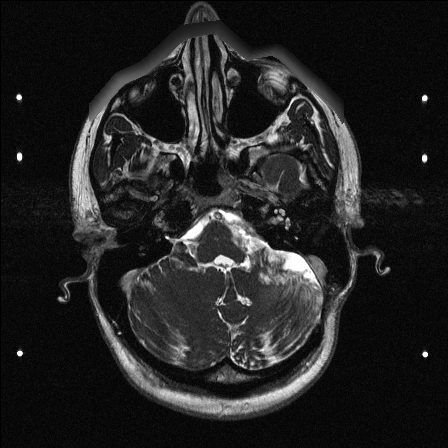
Axial MRI of the head at 1.5 T in a 27-year-old woman, acquired for Gamma Knife radiosurgery planning. The patient's right is on the left of the image.
High-resolution T2-weighted (CISS) image, slice 25/80 from the bottom; slice spacing 1.5 mm.
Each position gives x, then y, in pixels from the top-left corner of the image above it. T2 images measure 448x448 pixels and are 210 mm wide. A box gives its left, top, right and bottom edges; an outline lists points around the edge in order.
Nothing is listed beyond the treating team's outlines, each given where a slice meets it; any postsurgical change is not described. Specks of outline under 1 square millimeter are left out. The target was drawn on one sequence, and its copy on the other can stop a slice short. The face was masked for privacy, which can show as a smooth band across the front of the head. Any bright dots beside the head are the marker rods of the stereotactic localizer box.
Left vestibular schwannoma (acoustic neuroma): outline [260,238], [254,237], [247,233], [238,225], [240,225], [241,222], [242,221], [246,222], [259,233]. It measures 12 x 4.4 mm on this slice (longest diameter and the width at right angles to it). Its signal is lower than that of CSF on this sequence.
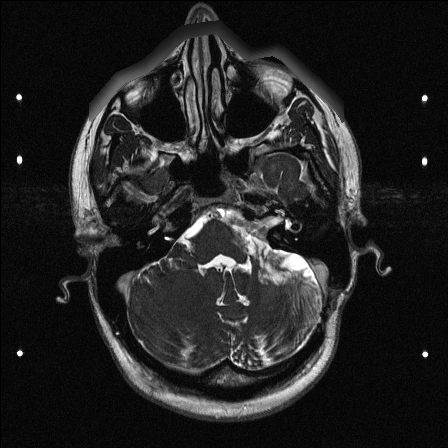
High-resolution T2-weighted (CISS), one slice higher (26/80).
Tumor: outline [266,242], [261,241], [252,236], [241,228], [228,225], [226,223], [227,221], [232,217], [243,218], [253,223], [265,227], [267,229], [265,236], [266,239]. It measures 21 x 7.6 mm on this slice (longest diameter and the width at right angles to it). Compared with the bright fluid it appears gray.
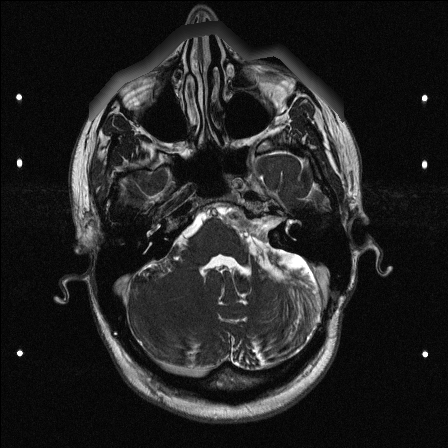
High-resolution T2-weighted (CISS), one slice higher (27/80).
Tumor: outline [269,243], [262,242], [252,237], [244,230], [224,223], [222,222], [222,218], [226,214], [235,211], [244,213], [247,218], [251,220], [257,219], [258,221], [264,222], [263,224], [264,225], [264,228], [269,229], [268,236]. It measures 24 x 9.4 mm on this slice (longest diameter and the width at right angles to it).
These levels pass through the lower part of the tumor, which is 22 mm tall in all.